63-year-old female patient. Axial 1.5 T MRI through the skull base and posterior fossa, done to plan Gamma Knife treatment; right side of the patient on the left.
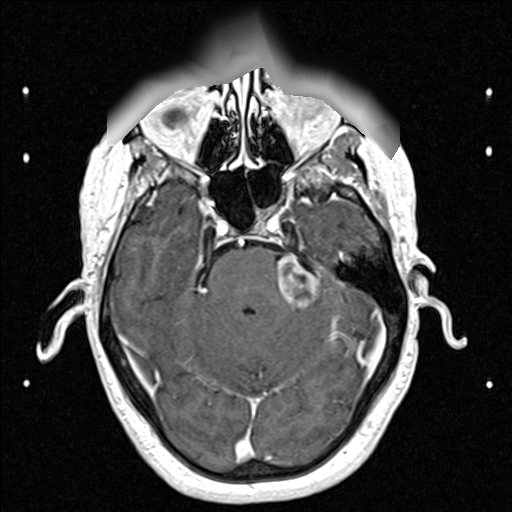
Contrast-enhanced T1-weighted image, slice 47/120 from the bottom; slice spacing 1.5 mm.
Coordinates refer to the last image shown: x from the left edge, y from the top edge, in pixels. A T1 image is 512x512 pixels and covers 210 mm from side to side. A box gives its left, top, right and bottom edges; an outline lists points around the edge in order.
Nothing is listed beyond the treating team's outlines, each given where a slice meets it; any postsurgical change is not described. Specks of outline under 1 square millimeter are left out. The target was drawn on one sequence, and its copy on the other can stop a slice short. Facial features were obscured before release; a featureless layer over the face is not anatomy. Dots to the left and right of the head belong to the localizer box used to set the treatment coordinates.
On the patient's left side there is an acoustic neuroma (vestibular schwannoma): outline (304, 309), (288, 304), (279, 290), (278, 262), (289, 254), (295, 257), (301, 266), (321, 282), (318, 297). On this slice it is 23 mm along its longest axis and 17 mm across. It enhances unevenly, with darker areas inside.
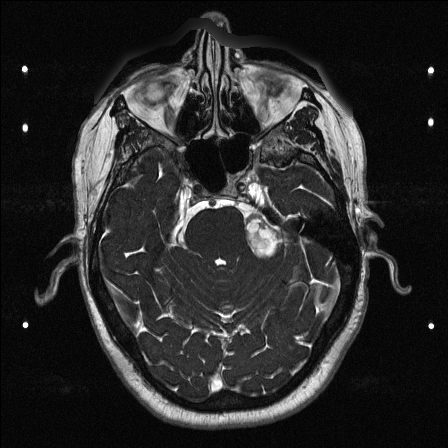
Heavily T2-weighted 3D CISS image at about the same level (slice 48 of 80).
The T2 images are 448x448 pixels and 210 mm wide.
Tumor: outline (269, 259), (255, 255), (247, 243), (246, 219), (255, 212), (260, 214), (269, 226), (283, 237), (280, 249). On this slice it is 23 mm along its longest axis and 17 mm across.
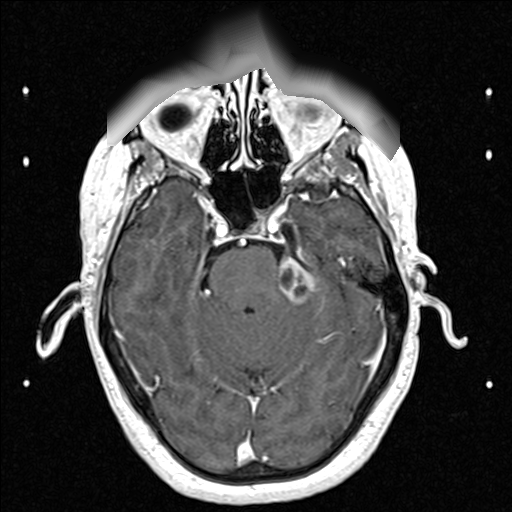
Contrast-enhanced T1-weighted, one slice higher (48/120).
Tumor: outline (317, 281), (315, 291), (308, 296), (302, 303), (294, 304), (278, 287), (278, 275), (281, 261), (284, 258), (291, 257). On this slice it is 20 mm along its longest axis and 16 mm across. A large part of the lesion stays dark after contrast.
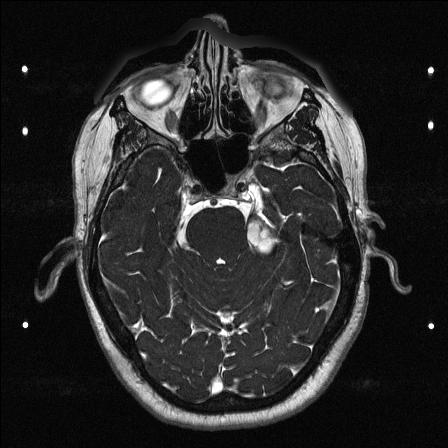
Heavily T2-weighted 3D CISS image at about the same level (slice 49 of 80).
Tumor: outline (266, 255), (259, 255), (246, 240), (247, 223), (251, 216), (255, 214), (261, 217), (275, 230), (279, 235), (277, 245), (272, 248), (270, 251). On this slice it is 20 mm along its longest axis and 16 mm across.
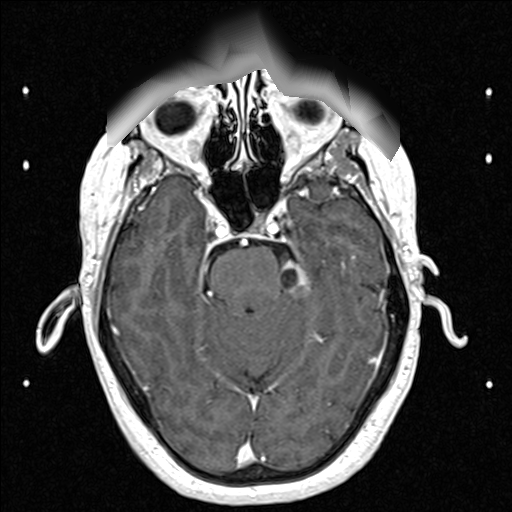
Contrast-enhanced T1-weighted, one slice higher (49/120).
Tumor: outline (307, 296), (297, 297), (292, 296), (282, 288), (278, 283), (278, 275), (284, 265), (290, 260), (295, 264), (300, 265), (306, 272), (307, 276), (311, 281), (311, 290). On this slice it is 16 mm along its longest axis and 12 mm across.
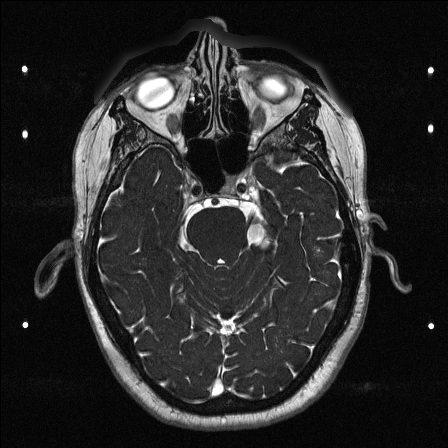
Heavily T2-weighted 3D CISS image at about the same level (slice 50 of 80).
Tumor: outline (273, 245), (269, 248), (262, 249), (257, 247), (249, 241), (246, 236), (246, 232), (250, 223), (256, 218), (261, 221), (264, 221), (270, 228), (274, 236). On this slice it is 16 mm along its longest axis and 12 mm across.
These levels pass through the upper part of the tumor, which is 28 mm tall in all.